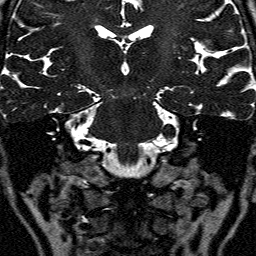
Coronal 1 T MRI through the temporal bones and posterior fossa of a female patient; standard radiological display.
Thin-slice T2-weighted, slice 22 of 30 (counted from the front, 0.7 mm apart).
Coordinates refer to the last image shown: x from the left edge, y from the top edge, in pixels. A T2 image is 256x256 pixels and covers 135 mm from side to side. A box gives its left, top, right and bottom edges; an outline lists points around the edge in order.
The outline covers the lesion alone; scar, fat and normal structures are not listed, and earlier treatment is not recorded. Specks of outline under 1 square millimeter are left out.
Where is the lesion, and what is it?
There is a left-sided vestibular schwannoma, outline [171,123], [167,123], [162,129], [162,133], [163,133], [165,139], [167,139], [167,141], [169,141], [169,139], [172,139], [172,137], [175,137], [175,135], [176,135], [176,128], [174,128]. Longest in-plane diameter 9.6 mm, perpendicular width 7.8 mm. Compared with the bright fluid it appears gray.
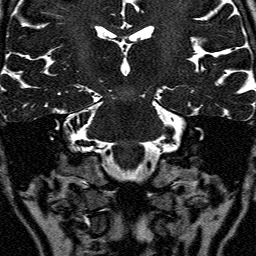
Slice 24 of 30, 1.4 mm further back.
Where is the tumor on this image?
Tumor: outline [165,127], [164,128], [165,132], [163,134], [166,134], [166,139], [172,139], [175,130], [171,127]. Longest in-plane diameter 7.2 mm, perpendicular width 6.4 mm.
These levels pass through the back part of a left vestibular schwannoma that spans 13 mm from front to back.